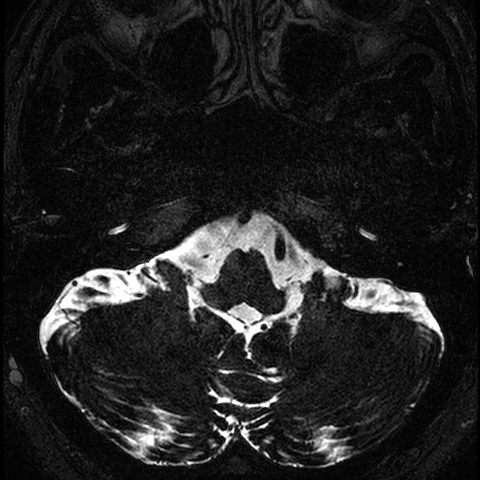
Routine MRI of the internal auditory meatuses and cerebellopontine angles, axial plane, 3 T, male patient. The patient's left is on the viewer's right.
T2-weighted 3D DRIVE, slice 7 of 40 (counted upward, 0.5 mm apart).
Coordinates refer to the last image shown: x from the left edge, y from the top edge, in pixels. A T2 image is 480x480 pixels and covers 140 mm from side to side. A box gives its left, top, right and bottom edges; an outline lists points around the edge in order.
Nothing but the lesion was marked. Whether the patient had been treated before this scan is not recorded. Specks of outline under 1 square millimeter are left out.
On the patient's left side there is a vestibular schwannoma: 2 parts, box {"left": 323, "top": 277, "right": 341, "bottom": 291}; box {"left": 311, "top": 258, "right": 325, "bottom": 270}. This slice clips the lower edge of the tumor.
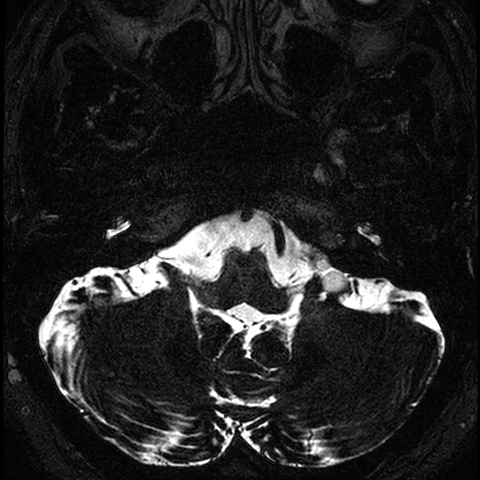
Slice 9 of 40.
Schwannoma, outline [287,232], [295,245], [294,254], [297,257], [301,254], [306,255], [307,266], [311,267], [321,277], [323,286], [330,291], [340,291], [349,286], [350,279], [334,270], [327,256], [317,251], [311,242], [300,241], [292,230]. It measures 24 x 7.3 mm on this slice (longest diameter and the width at right angles to it). Its signal is lower than that of CSF on this sequence.
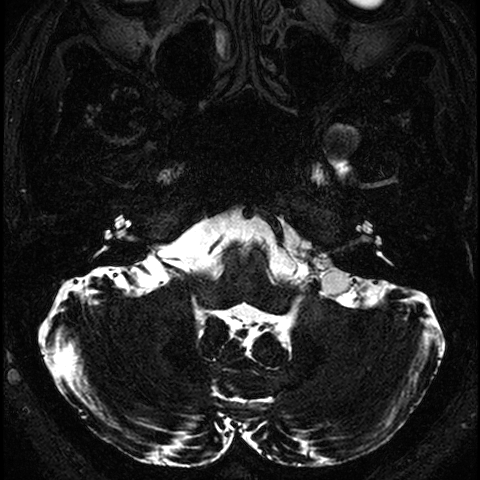
Slice 11 of 40.
Schwannoma, outline [285,231], [283,248], [293,261], [314,265], [321,271], [318,292], [326,297], [348,292], [354,284], [350,276], [336,267], [333,258], [365,241], [374,242], [373,238], [364,236], [346,246], [320,250], [302,240], [292,228]. It measures 27 x 21 mm on this slice (longest diameter and the width at right angles to it). Compared with the bright fluid it appears gray.
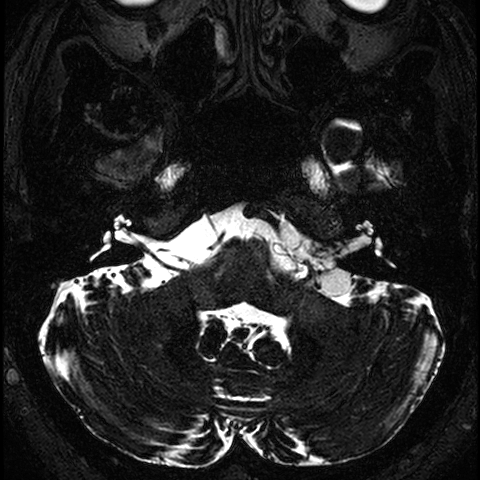
Slice 13 of 40.
Schwannoma, outline [282,222], [279,225], [280,239], [320,276], [320,287], [326,295], [341,296], [348,292], [353,277], [350,271], [339,267], [338,261], [343,254], [368,245], [371,238], [358,237], [326,246], [319,240], [305,239]. It measures 28 x 21 mm on this slice (longest diameter and the width at right angles to it).
These levels pass through the lower part of a left vestibular schwannoma that spans 13 mm from bottom to top.